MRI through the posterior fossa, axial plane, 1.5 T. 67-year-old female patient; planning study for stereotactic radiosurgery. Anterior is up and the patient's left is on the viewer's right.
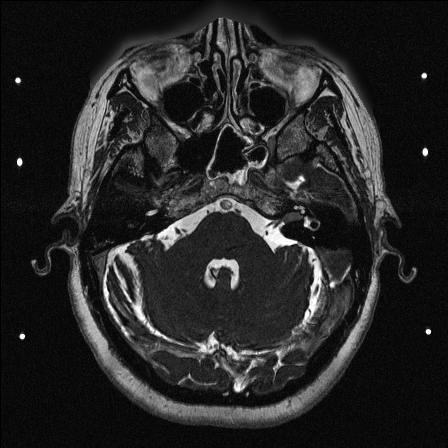
Thin-slice T2-weighted CISS, slice 40 of 80 (counted upward, 1 mm apart).
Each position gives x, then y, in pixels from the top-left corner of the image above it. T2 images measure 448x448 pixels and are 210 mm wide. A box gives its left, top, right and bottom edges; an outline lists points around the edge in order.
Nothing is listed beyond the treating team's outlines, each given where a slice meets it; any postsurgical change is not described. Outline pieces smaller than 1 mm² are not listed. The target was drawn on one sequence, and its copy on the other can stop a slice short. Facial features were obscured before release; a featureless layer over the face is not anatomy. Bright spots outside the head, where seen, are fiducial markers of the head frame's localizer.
On the patient's left side there is a vestibular schwannoma: outline [301, 217], [300, 219], [291, 221], [286, 223], [285, 223], [283, 220], [283, 218], [286, 215], [293, 213], [299, 213]. On this slice it is 8.6 mm along its longest axis and 4.5 mm across.
Cochlea on the left, box left=294, top=205, right=305, bottom=214.
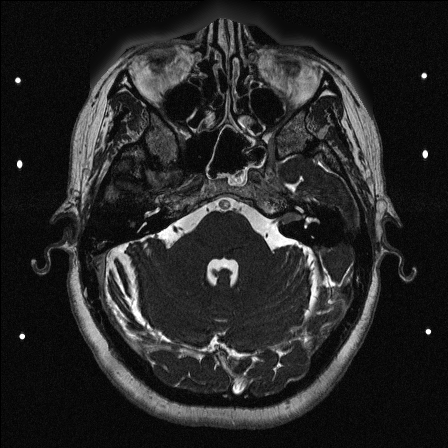
Thin-slice T2-weighted CISS, one slice higher (41/80).
Schwannoma, outline [301, 217], [300, 219], [287, 224], [285, 223], [283, 218], [285, 215], [289, 213], [299, 215]. On this slice it is 8.8 mm along its longest axis and 5.1 mm across.
Cochlea on the left, box left=295, top=206, right=304, bottom=213.
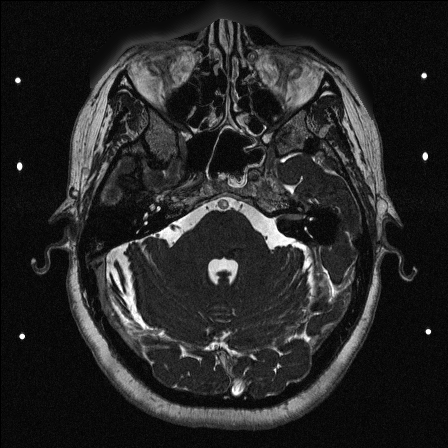
Thin-slice T2-weighted CISS, one slice higher (42/80).
Schwannoma, box left=283, top=214, right=302, bottom=221. On this slice it is 8.9 mm along its longest axis and 2.9 mm across.
Cochlea on the left, box left=298, top=207, right=302, bottom=211.
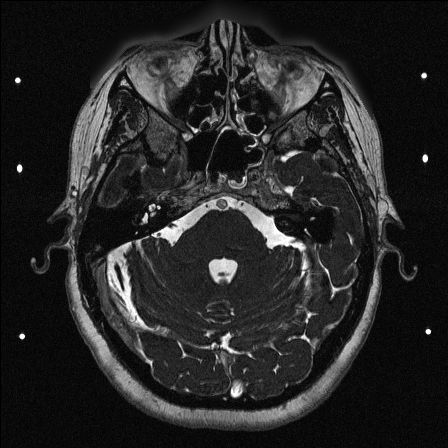
Thin-slice T2-weighted CISS, one slice higher (43/80).
Schwannoma, box left=285, top=214, right=297, bottom=218. On this slice it is 5.7 mm along its longest axis and 1.4 mm across.
These levels pass through most of a left vestibular schwannoma that spans 5 mm from bottom to top.
At its closest, the tumor reaches to within a millimeter of the cochlea.